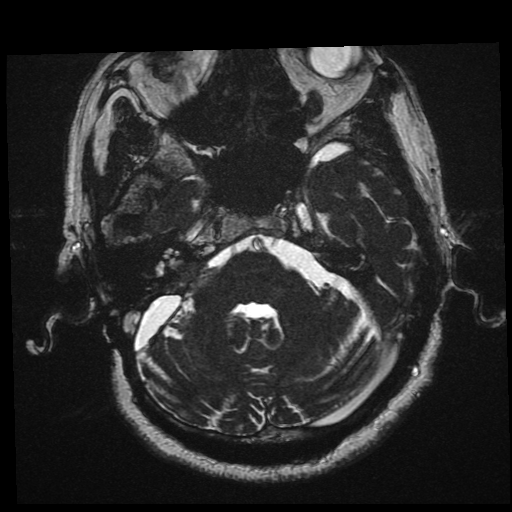
Axial MRI of the internal auditory canals at 1.5 T in a woman, from routine clinical care. The patient's right is on the left of the image.
FIESTA, slice 42 of 64 (counted upward, 0.5 mm apart).
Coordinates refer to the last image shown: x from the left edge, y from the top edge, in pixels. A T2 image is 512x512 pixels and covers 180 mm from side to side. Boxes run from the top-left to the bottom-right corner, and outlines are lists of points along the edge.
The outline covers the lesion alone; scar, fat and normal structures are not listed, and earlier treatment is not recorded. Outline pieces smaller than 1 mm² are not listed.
On the patient's right side there is a vestibular schwannoma: outline [200, 265], [198, 265], [195, 261], [183, 262], [179, 266], [179, 277], [175, 280], [171, 280], [166, 285], [167, 295], [173, 294], [174, 292], [177, 292], [187, 287], [199, 274]. On this slice it is 16 mm along its longest axis and 7.4 mm across. Compared with the bright fluid it appears gray.
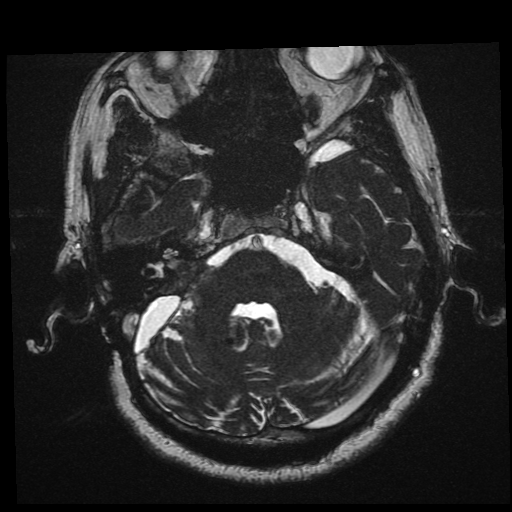
Slice 44 of 64.
Schwannoma, outline [203, 261], [184, 261], [179, 263], [176, 273], [174, 275], [174, 279], [162, 289], [161, 294], [166, 295], [177, 293], [178, 295], [185, 295], [185, 293], [190, 290], [196, 279], [200, 277], [200, 275], [205, 271], [205, 264], [203, 263]. On this slice it is 19 mm along its longest axis and 10 mm across.
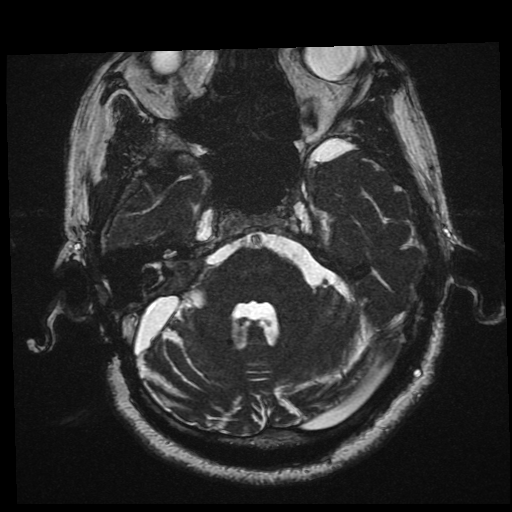
Slice 46 of 64.
Schwannoma, outline [204, 260], [193, 260], [181, 264], [174, 272], [172, 278], [169, 280], [169, 284], [162, 291], [162, 294], [184, 294], [190, 292], [199, 281], [200, 275], [204, 268]. On this slice it is 19 mm along its longest axis and 9.6 mm across.
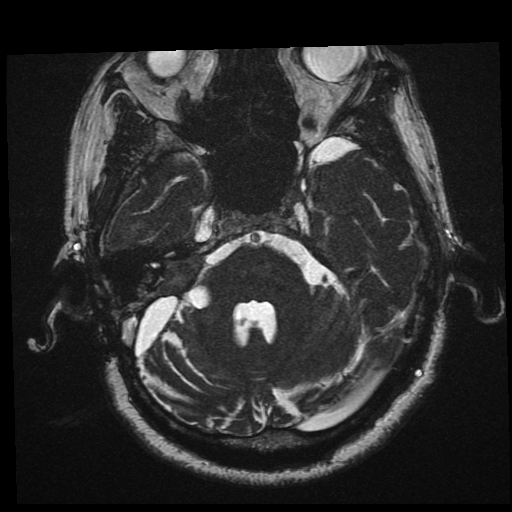
Slice 48 of 64.
Schwannoma, outline [199, 255], [192, 255], [182, 261], [165, 261], [162, 290], [166, 294], [181, 295], [192, 287], [202, 270], [202, 259]. On this slice it is 18 mm along its longest axis and 13 mm across. Its signal is lower than that of CSF on this sequence.
These levels pass through the middle part of the tumor, which is 12 mm tall in all.